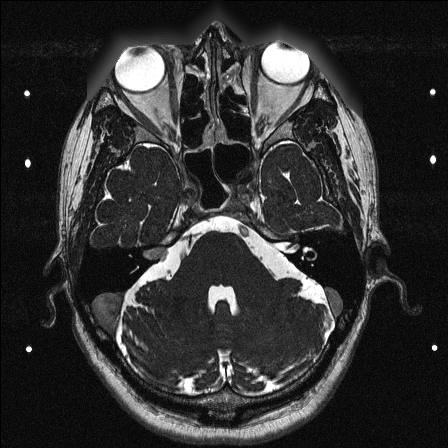
Stereotactic planning MRI (1.5 T), axial, 58-year-old man. Standard radiological display.
Slice 38 of 80, CISS (1 mm spacing, numbered from below).
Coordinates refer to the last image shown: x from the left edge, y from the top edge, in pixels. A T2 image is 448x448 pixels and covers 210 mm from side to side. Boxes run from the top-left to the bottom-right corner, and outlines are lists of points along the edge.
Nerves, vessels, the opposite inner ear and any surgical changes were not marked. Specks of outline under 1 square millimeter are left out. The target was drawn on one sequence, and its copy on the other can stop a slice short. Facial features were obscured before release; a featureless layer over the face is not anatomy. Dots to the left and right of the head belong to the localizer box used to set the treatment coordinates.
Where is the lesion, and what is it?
Vestibular schwannoma on the right, outline (168, 251), (166, 258), (162, 261), (160, 261), (160, 258), (150, 259), (149, 255), (152, 249), (158, 246), (163, 247), (167, 248). Longest in-plane diameter 9.2 mm, perpendicular width 7.2 mm. It is darker than the cerebrospinal fluid.
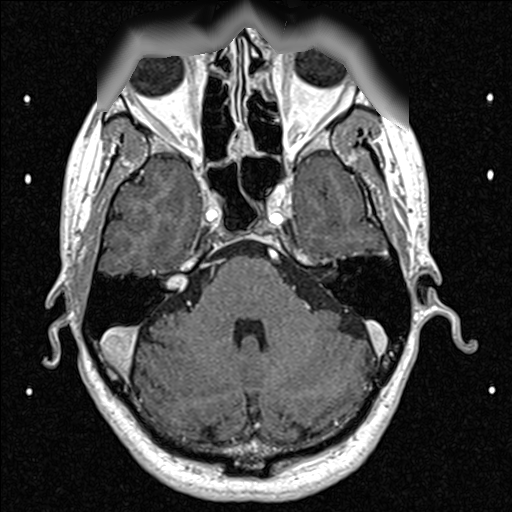
Nearly the same level, contrast-enhanced T1-weighted, slice 51/160.
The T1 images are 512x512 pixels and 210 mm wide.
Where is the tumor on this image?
Tumor: outline (166, 284), (170, 277), (177, 275), (183, 275), (186, 277), (188, 280), (186, 287), (181, 292), (179, 291), (179, 288), (173, 289), (168, 289). Longest in-plane diameter 9.3 mm, perpendicular width 7.3 mm. The lesion enhances fairly homogeneously.
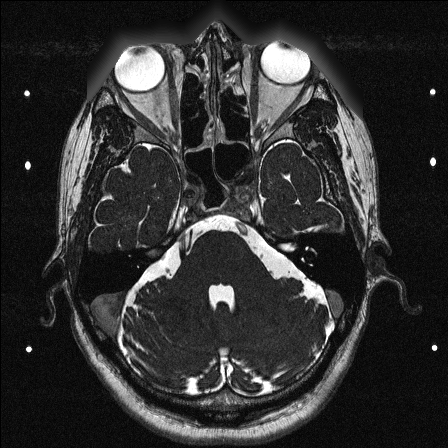
Slice 39 of 80, CISS.
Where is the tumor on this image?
Tumor: box [153, 249, 163, 251]. Longest in-plane diameter 4.6 mm, perpendicular width 1.4 mm.
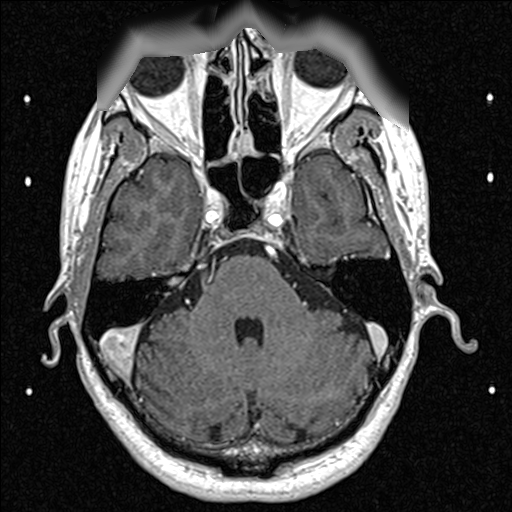
Nearly the same level, contrast-enhanced T1-weighted, slice 52/160.
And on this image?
Tumor: box [169, 277, 182, 286]. Longest in-plane diameter 5.8 mm, perpendicular width 3.1 mm. It enhances and is brighter than brain. The tumor's outline ends on this slice.
These levels pass through the upper part of the tumor, which is 8 mm tall in all.